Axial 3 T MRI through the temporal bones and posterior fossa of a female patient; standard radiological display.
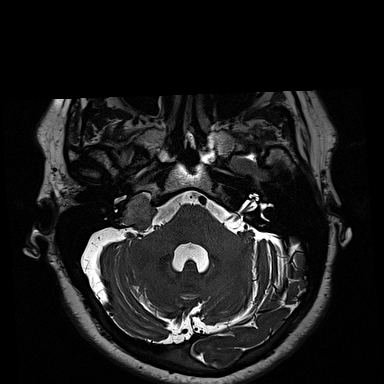
High-resolution T2-weighted (SPACE) image, slice 28/60 from the bottom; slice spacing 0.5 mm.
FINDINGS:
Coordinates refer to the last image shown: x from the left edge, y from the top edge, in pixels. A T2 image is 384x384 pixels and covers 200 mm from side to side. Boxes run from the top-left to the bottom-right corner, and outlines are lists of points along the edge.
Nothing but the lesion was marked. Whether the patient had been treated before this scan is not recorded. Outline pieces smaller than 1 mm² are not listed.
There is a right-sided acoustic neuroma (vestibular schwannoma), outline [134,196], [134,198], [129,201], [128,205], [126,205], [121,220], [123,221], [123,223], [133,227], [133,229], [145,231], [150,225], [153,216], [157,213], [157,209], [151,206], [151,202], [148,199], [148,196]. On this slice it is 20 mm along its longest axis and 19 mm across. It is darker than the cerebrospinal fluid.
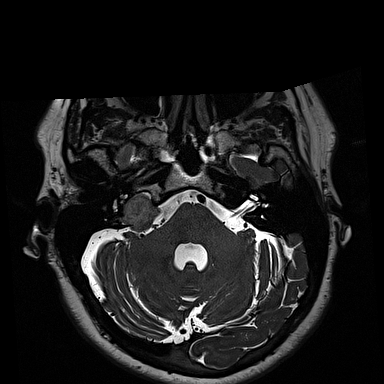
Slice 30 of 60, 1 mm higher.
Schwannoma, outline [145,195], [133,196], [128,202], [125,203], [123,207], [123,215], [121,216], [121,220], [126,226], [130,226], [133,231], [146,232], [152,228], [152,221], [154,217], [159,214], [159,209], [154,207], [151,199]. On this slice it is 20 mm along its longest axis and 20 mm across. Compared with the bright fluid it appears gray.
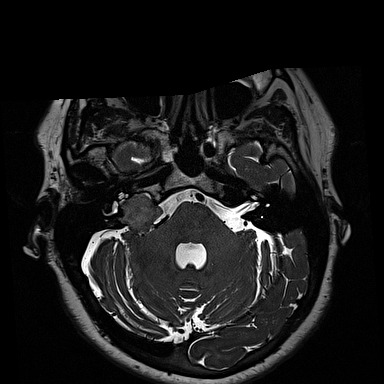
Slice 32 of 60, 1 mm higher.
Schwannoma, outline [135,195], [129,201], [121,204], [123,217], [120,218], [120,222], [126,224], [128,229], [134,233], [145,233], [150,231], [150,226], [163,214], [163,211], [148,196]. On this slice it is 23 mm along its longest axis and 20 mm across. Compared with the bright fluid it appears gray.
Summary:
These levels pass through the lower part of a right acoustic neuroma (vestibular schwannoma) that spans 18 mm from bottom to top.